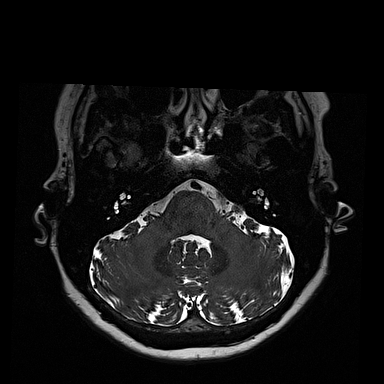
Axial MRI of the internal auditory canals at 3 T in a female patient, from routine clinical care. The patient's right is on the left of the image.
Heavily T2-weighted image, slice 24/60 from the bottom; slice spacing 0.5 mm.
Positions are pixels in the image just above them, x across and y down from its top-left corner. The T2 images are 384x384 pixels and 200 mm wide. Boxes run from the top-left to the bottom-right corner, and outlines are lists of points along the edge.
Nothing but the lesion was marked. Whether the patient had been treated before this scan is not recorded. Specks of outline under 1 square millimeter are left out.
Left acoustic neuroma (vestibular schwannoma): 2 parts, box (x1=231 y1=204 x2=243 y2=213); box (x1=250 y1=197 x2=257 y2=202). It is darker than the cerebrospinal fluid. This is the lowest slice with a tumor outline.
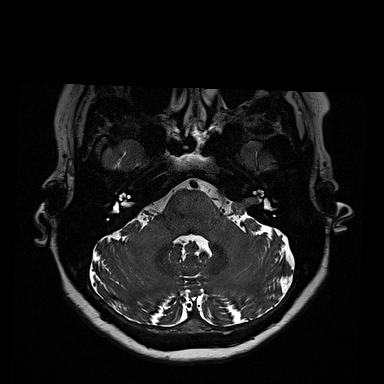
Slice 26 of 60, 1 mm higher.
Tumor: outline (258,199), (255,197), (248,197), (243,201), (233,202), (231,208), (233,209), (236,215), (242,215), (245,213), (247,208), (257,205). On this slice it is 15 mm along its longest axis and 7.8 mm across.
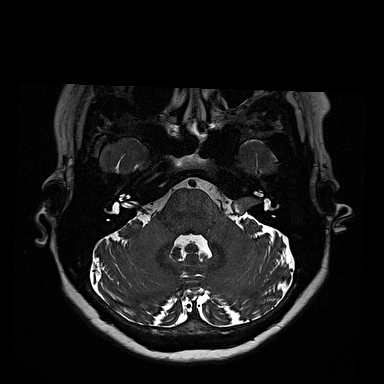
Slice 28 of 60, 1 mm higher.
Tumor: outline (261,199), (256,198), (255,196), (251,196), (251,195), (242,196), (242,197), (237,198), (236,200), (234,200), (232,202), (231,208), (237,215), (243,215), (248,208), (260,203). On this slice it is 16 mm along its longest axis and 9.6 mm across.
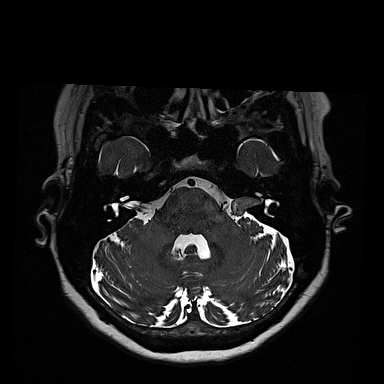
Slice 30 of 60, 1 mm higher.
Tumor: outline (261,201), (259,201), (256,198), (250,198), (247,196), (242,196), (240,198), (234,199), (231,202), (232,213), (234,215), (243,215), (245,210), (247,210), (255,205), (260,204). On this slice it is 16 mm along its longest axis and 9.4 mm across. Compared with the bright fluid it appears gray.
These levels pass through the lower part of a left acoustic neuroma (vestibular schwannoma) that spans 6.5 mm from bottom to top.